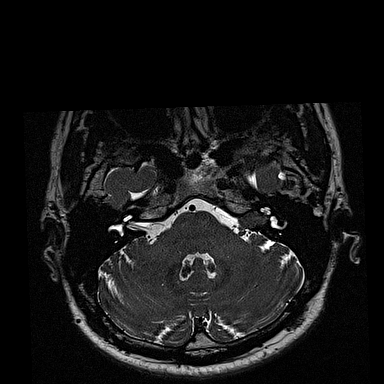
Axial MRI of the internal auditory canals at 3 T in a man, from routine clinical care. The patient's right is on the left of the image.
High-resolution T2-weighted (SPACE) image, slice 40/72 from the bottom; slice spacing 0.5 mm.
FINDINGS:
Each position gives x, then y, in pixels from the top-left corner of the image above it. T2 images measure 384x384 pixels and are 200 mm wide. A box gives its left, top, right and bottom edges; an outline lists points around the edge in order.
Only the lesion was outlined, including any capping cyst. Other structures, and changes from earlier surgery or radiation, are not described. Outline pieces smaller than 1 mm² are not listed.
Vestibular schwannoma (acoustic neuroma) on the left, box [239, 210, 270, 229]. It measures 16 x 9.1 mm on this slice (longest diameter and the width at right angles to it). Compared with the bright fluid it appears gray.
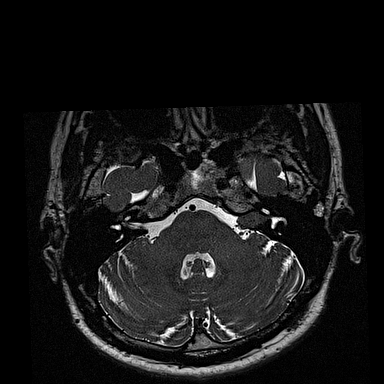
Slice 42 of 72.
Schwannoma, box [238, 212, 270, 228]. It measures 17 x 8.3 mm on this slice (longest diameter and the width at right angles to it).
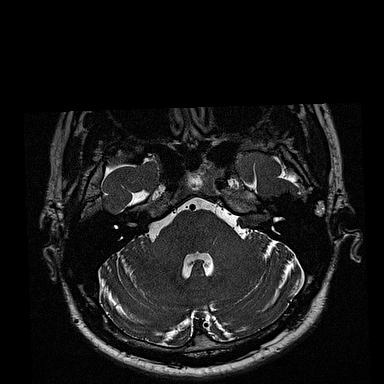
Slice 44 of 72.
Schwannoma, box [238, 213, 270, 228]. It measures 17 x 7.5 mm on this slice (longest diameter and the width at right angles to it). Compared with the bright fluid it appears gray.
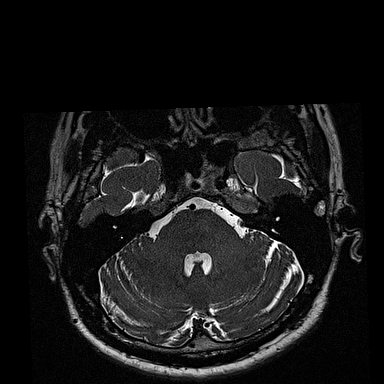
Slice 46 of 72.
Schwannoma, 2 parts, box [254, 214, 267, 221]; box [240, 220, 246, 228]. The tumor's outline ends on this slice.
IMPRESSION:
These levels pass through the upper part of the tumor, which is 6.5 mm tall in all.